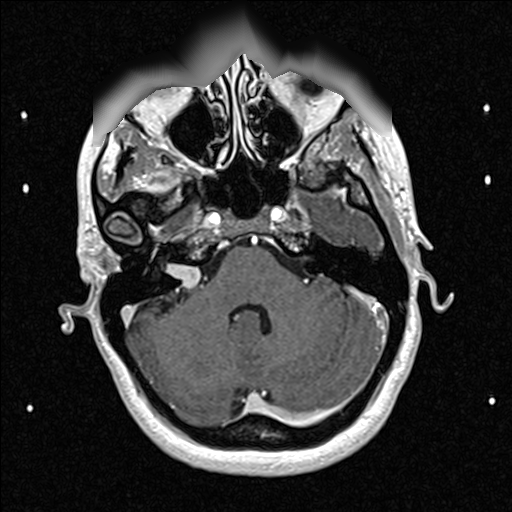
Axial MRI of the head at 1.5 T in a 48-year-old woman, acquired for Gamma Knife radiosurgery planning. The patient's right is on the left of the image.
Post-gadolinium T1-weighted image, slice 39/160 from the bottom; slice spacing 1 mm.
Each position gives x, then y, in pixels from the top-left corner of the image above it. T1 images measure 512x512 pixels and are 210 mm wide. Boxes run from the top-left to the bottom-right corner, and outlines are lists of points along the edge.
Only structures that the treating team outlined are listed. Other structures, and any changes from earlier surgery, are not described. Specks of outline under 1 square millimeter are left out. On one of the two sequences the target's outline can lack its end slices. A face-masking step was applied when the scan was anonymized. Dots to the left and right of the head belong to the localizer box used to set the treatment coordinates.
Right vestibular schwannoma: outline (197, 285), (190, 289), (184, 287), (182, 280), (175, 278), (166, 272), (167, 264), (176, 264), (198, 267), (201, 275). Longest in-plane diameter 15 mm, perpendicular width 9.7 mm. It enhances strongly and fairly evenly.
The right cochlea: 2 parts, box [156, 255, 164, 265]; box [165, 255, 170, 260].
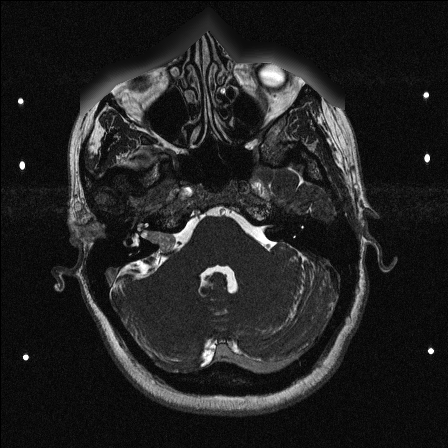
CISS image at about the same level (slice 33 of 80).
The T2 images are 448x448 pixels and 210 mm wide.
Tumor: outline (176, 240), (172, 249), (169, 252), (166, 252), (161, 250), (159, 244), (152, 242), (146, 237), (147, 231), (156, 231), (173, 234). Longest in-plane diameter 14 mm, perpendicular width 9.5 mm. It is darker than the cerebrospinal fluid.
The right cochlea: 2 parts, box [137, 223, 143, 231]; box [144, 223, 149, 228].
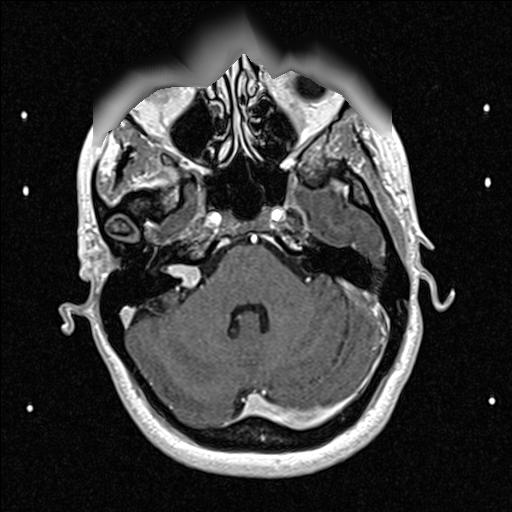
Next slice up, post-gadolinium T1-weighted (40 of 160).
Tumor: outline (200, 278), (195, 286), (192, 288), (188, 287), (183, 284), (182, 278), (174, 277), (167, 272), (168, 267), (176, 265), (197, 267), (200, 272). Longest in-plane diameter 14 mm, perpendicular width 9.2 mm.
The right cochlea: 2 parts, box [157, 257, 164, 265]; box [164, 256, 169, 262].
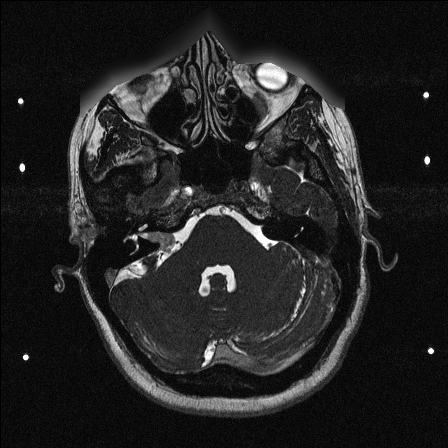
CISS image at about the same level (slice 34 of 80).
Tumor: outline (175, 243), (171, 250), (168, 252), (164, 251), (161, 249), (159, 242), (152, 241), (147, 238), (147, 233), (153, 232), (172, 233), (175, 238). Longest in-plane diameter 14 mm, perpendicular width 9.1 mm. Compared with the bright fluid it appears gray.
The right cochlea: box [138, 224, 148, 231].
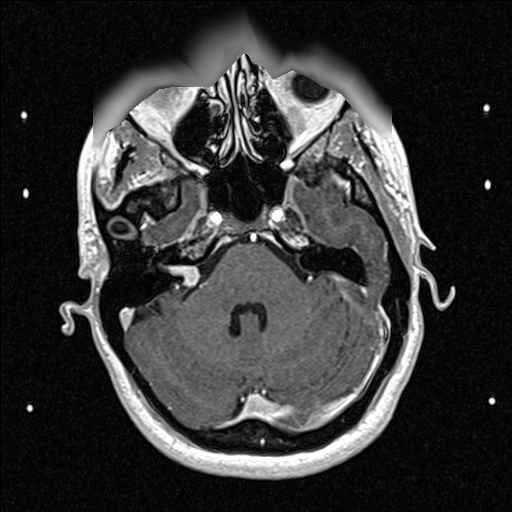
Next slice up, post-gadolinium T1-weighted (41 of 160).
Tumor: outline (199, 280), (195, 286), (188, 287), (185, 285), (183, 282), (185, 280), (183, 276), (173, 274), (168, 269), (168, 267), (174, 266), (195, 266), (198, 271), (200, 276). Longest in-plane diameter 14 mm, perpendicular width 8.9 mm. Enhancement is strong and mostly uniform.
The right cochlea: box [159, 257, 167, 263].
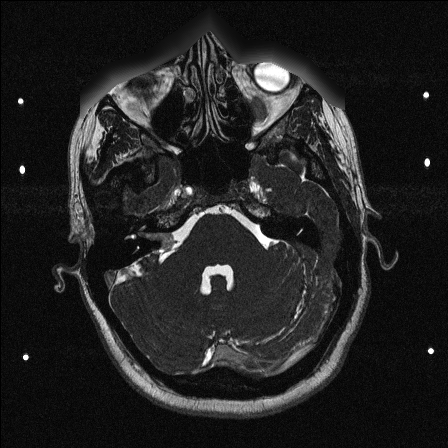
CISS image at about the same level (slice 35 of 80).
Tumor: outline (172, 248), (168, 250), (162, 249), (162, 243), (159, 239), (153, 238), (151, 233), (156, 232), (171, 233), (174, 241). Longest in-plane diameter 12 mm, perpendicular width 8.4 mm. It is darker than the cerebrospinal fluid.
The right cochlea: box [140, 225, 145, 230].
These levels pass through the middle part of a right vestibular schwannoma that spans 9 mm from bottom to top.
At their closest over all slices, the outlines of the tumor and the cochlea are 1.7 mm apart.